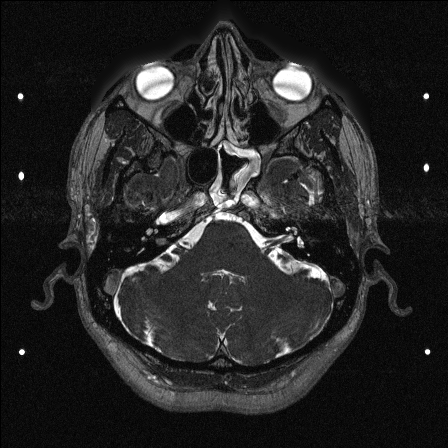
MRI through the posterior fossa, axial plane, 1.5 T. 46-year-old man; planning study for stereotactic radiosurgery. Anterior is up and the patient's left is on the viewer's right.
High-resolution T2-weighted (CISS) image, slice 13/80 from the bottom; slice spacing 1 mm.
Findings:
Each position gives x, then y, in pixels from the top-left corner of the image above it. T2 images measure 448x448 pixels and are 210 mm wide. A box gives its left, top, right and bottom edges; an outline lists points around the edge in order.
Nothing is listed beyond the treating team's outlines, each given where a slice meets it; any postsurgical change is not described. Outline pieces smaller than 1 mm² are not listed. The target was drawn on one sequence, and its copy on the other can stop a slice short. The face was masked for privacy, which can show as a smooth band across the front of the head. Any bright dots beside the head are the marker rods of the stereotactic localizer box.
On the patient's right side there is a vestibular schwannoma (acoustic neuroma): box {"x1": 156, "y1": 238, "x2": 168, "y2": 245}. Longest in-plane diameter 5.5 mm, perpendicular width 3.1 mm.
Cochlea on the right, 2 parts, box {"x1": 146, "y1": 228, "x2": 153, "y2": 235}; box {"x1": 154, "y1": 229, "x2": 158, "y2": 234}.
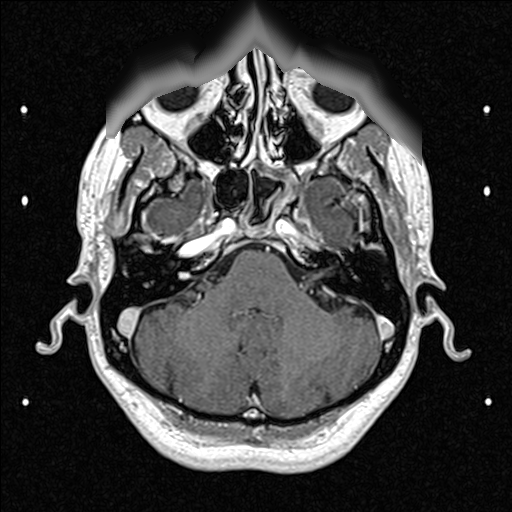
The matching contrast-enhanced T1-weighted 3D gradient-echo slice (53 of 160).
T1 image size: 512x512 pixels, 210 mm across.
Schwannoma, box {"x1": 178, "y1": 272, "x2": 191, "y2": 279}. Longest in-plane diameter 5.5 mm, perpendicular width 3.1 mm. The lesion enhances.
Cochlea on the right, 2 parts, box {"x1": 167, "y1": 261, "x2": 175, "y2": 269}; box {"x1": 176, "y1": 261, "x2": 181, "y2": 267}.
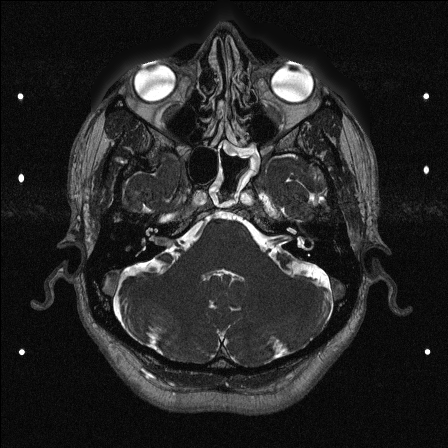
Next slice up, high-resolution T2-weighted (CISS) (14 of 80).
Schwannoma, outline (174 242), (172 246), (169 248), (166 246), (156 245), (153 240), (149 239), (151 237), (164 237), (171 239). Longest in-plane diameter 12 mm, perpendicular width 5 mm. It is darker than the cerebrospinal fluid.
Cochlea on the right, 2 parts, box {"x1": 145, "y1": 228, "x2": 153, "y2": 236}; box {"x1": 154, "y1": 228, "x2": 158, "y2": 233}.
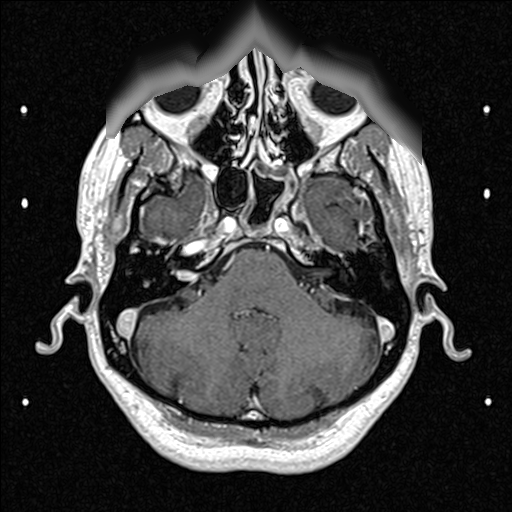
The matching contrast-enhanced T1-weighted 3D gradient-echo slice (54 of 160).
Schwannoma, outline (199 277), (197 281), (193 284), (189 281), (178 279), (175 274), (171 273), (173 270), (188 271), (196 273), (198 274). Longest in-plane diameter 12 mm, perpendicular width 5 mm. The lesion enhances fairly homogeneously.
Cochlea on the right, 2 parts, box {"x1": 166, "y1": 260, "x2": 175, "y2": 269}; box {"x1": 176, "y1": 260, "x2": 181, "y2": 266}.
Summary:
These levels pass through the lower part of a right vestibular schwannoma (acoustic neuroma) that spans 9 mm from bottom to top.
At its closest, the tumor reaches to within a millimeter of the cochlea.